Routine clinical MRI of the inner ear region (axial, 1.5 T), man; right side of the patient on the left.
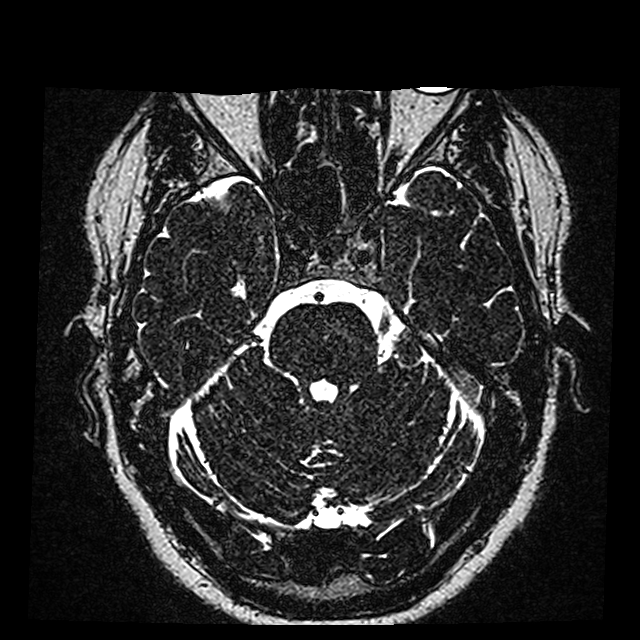
High-resolution T2-weighted (SPACE), slice 53 of 72 (counted upward, 0.6 mm apart).
FINDINGS:
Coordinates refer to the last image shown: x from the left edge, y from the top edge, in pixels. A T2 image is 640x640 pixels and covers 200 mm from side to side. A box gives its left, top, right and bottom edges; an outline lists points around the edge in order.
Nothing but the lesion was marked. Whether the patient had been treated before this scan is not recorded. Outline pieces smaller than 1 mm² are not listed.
Vestibular schwannoma on the left, outline (398, 343), (398, 348), (397, 348), (398, 359), (401, 363), (414, 364), (414, 363), (418, 362), (418, 360), (422, 356), (422, 350), (421, 350), (420, 345), (418, 343), (406, 342), (404, 340), (402, 340), (400, 343). Longest in-plane diameter 8.6 mm, perpendicular width 8.1 mm. It is darker than the cerebrospinal fluid.
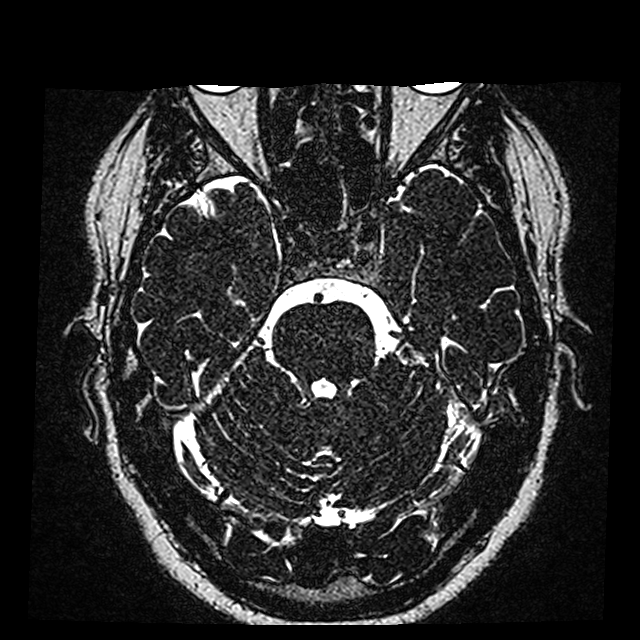
1.2 mm higher: slice 55/72.
The tumor on this image: box [403, 348, 412, 358]. Longest in-plane diameter 3.6 mm, perpendicular width 3.5 mm. This slice clips the upper edge of the tumor.
Summary:
These levels pass through the upper part of the tumor, which is 19 mm tall in all.